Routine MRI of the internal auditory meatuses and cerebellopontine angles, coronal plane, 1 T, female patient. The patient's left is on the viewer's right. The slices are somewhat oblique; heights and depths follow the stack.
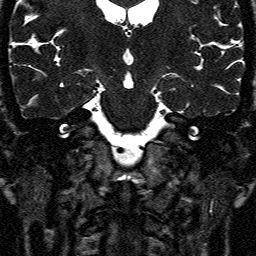
Slice 9 of 30, T2-weighted (0.8 mm spacing, numbered from anterior to posterior).
FINDINGS:
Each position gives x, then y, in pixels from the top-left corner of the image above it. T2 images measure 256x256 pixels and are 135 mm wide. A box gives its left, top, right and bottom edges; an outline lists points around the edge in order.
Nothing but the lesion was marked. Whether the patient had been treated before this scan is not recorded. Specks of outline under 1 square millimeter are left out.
On the patient's left side there is a vestibular schwannoma (acoustic neuroma): box x1=187, y1=131, x2=194, y2=132. It measures 3.7 x 0.9 mm on this slice (longest diameter and the width at right angles to it). This slice clips the front edge of the tumor.
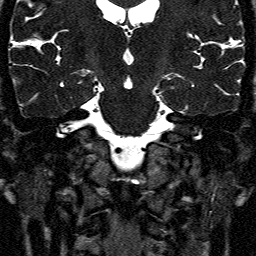
Slice 11 of 30.
The tumor on this image: outline (x=174, y=128), (x=175, y=130), (x=178, y=130), (x=179, y=133), (x=183, y=134), (x=183, y=136), (x=187, y=136), (x=187, y=137), (x=189, y=137), (x=189, y=135), (x=193, y=135), (x=195, y=133), (x=195, y=131), (x=193, y=131), (x=193, y=128), (x=190, y=128), (x=190, y=125), (x=176, y=124), (x=176, y=127). It measures 11 x 6.4 mm on this slice (longest diameter and the width at right angles to it). Its signal is lower than that of CSF on this sequence.
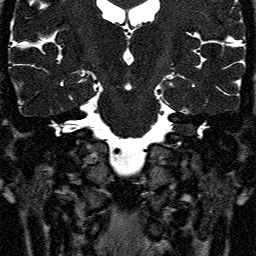
Slice 13 of 30.
The tumor on this image: outline (x=174, y=124), (x=173, y=130), (x=175, y=133), (x=180, y=133), (x=180, y=135), (x=187, y=136), (x=187, y=137), (x=195, y=135), (x=195, y=128), (x=193, y=125). It measures 12 x 8 mm on this slice (longest diameter and the width at right angles to it). It is darker than the cerebrospinal fluid.
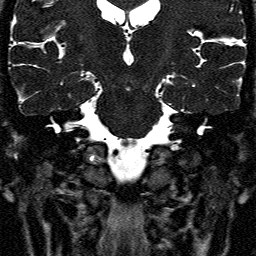
Slice 15 of 30.
The tumor on this image: outline (x=172, y=126), (x=172, y=130), (x=174, y=130), (x=175, y=133), (x=193, y=134), (x=193, y=128), (x=191, y=128), (x=191, y=127), (x=186, y=127), (x=186, y=126), (x=183, y=126), (x=180, y=124), (x=174, y=124). It measures 12 x 5.9 mm on this slice (longest diameter and the width at right angles to it). Its signal is lower than that of CSF on this sequence.
IMPRESSION:
These levels pass through the front part of a left vestibular schwannoma (acoustic neuroma) that spans 8.2 mm from front to back.